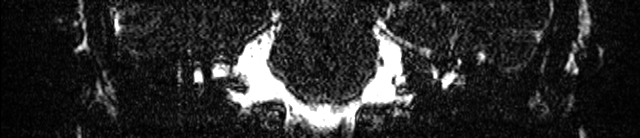
Coronal MRI of the internal auditory canals at 1.5 T in a man, from routine clinical care. The patient's right is on the left of the image. These are multiplanar reformats.
T2-weighted 3D SPACE, slice 42 of 72 (counted from the front, 0.4 mm apart).
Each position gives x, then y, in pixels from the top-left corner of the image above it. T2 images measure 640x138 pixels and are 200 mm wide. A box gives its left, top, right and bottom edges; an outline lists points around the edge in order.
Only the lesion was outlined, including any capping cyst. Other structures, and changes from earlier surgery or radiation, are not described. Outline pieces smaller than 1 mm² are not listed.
Vestibular schwannoma on the left, box left=402, top=59, right=435, bottom=86. Longest in-plane diameter 12 mm, perpendicular width 9.7 mm. Its signal is lower than that of CSF on this sequence.
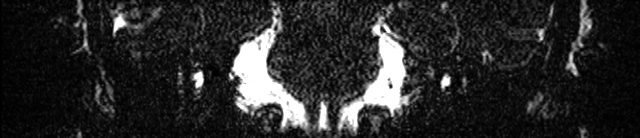
Slice 45 of 72, 1.2 mm further back.
The tumor on this image: box left=403, top=59, right=433, bottom=85. Longest in-plane diameter 11 mm, perpendicular width 10 mm. Its signal is lower than that of CSF on this sequence.
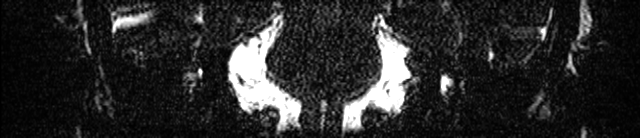
Slice 48 of 72, 1.2 mm further back.
The tumor on this image: box left=405, top=59, right=431, bottom=84. Longest in-plane diameter 9.8 mm, perpendicular width 8.1 mm.
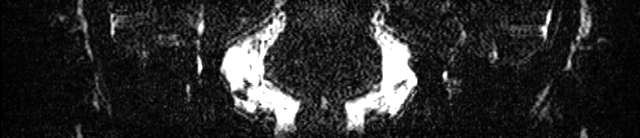
Slice 51 of 72, 1.2 mm further back.
The tumor on this image: box left=409, top=59, right=430, bottom=72. Longest in-plane diameter 7.4 mm, perpendicular width 4.3 mm.
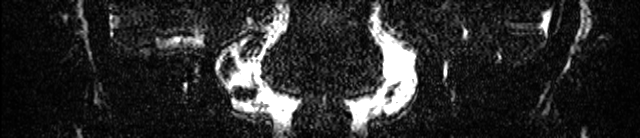
Slice 54 of 72, 1.2 mm further back.
The tumor on this image: box left=415, top=66, right=426, bottom=72. Longest in-plane diameter 3.7 mm, perpendicular width 2.6 mm.
The tumor is at its largest in this plane on slice 42: 12 x 9.7 mm. Over all slices it spans 10 mm from front to back, with a volume of 0.37 cm³.